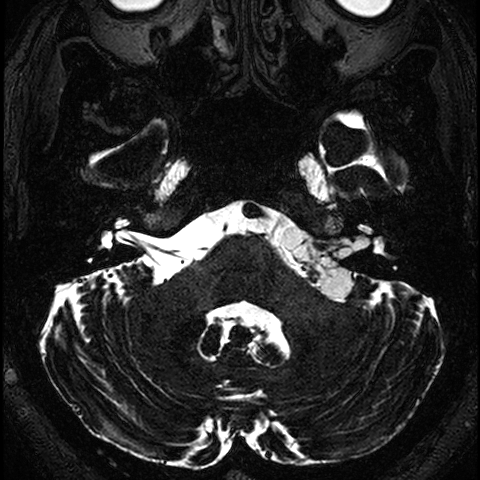
Routine clinical MRI of the inner ear region (axial, 3 T), male patient; right side of the patient on the left.
High-resolution T2-weighted (DRIVE) image, slice 16/40 from the bottom; slice spacing 0.5 mm.
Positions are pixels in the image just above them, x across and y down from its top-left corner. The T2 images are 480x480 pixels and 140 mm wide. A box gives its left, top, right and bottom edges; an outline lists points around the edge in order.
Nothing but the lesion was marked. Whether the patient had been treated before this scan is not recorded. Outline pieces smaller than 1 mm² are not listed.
On the patient's left side there is a vestibular schwannoma: outline (287, 228), (283, 236), (284, 247), (292, 252), (302, 265), (308, 285), (325, 298), (350, 297), (354, 283), (351, 280), (351, 271), (344, 263), (355, 250), (365, 248), (371, 241), (367, 237), (319, 239), (298, 226). Longest in-plane diameter 27 mm, perpendicular width 22 mm. Compared with the bright fluid it appears gray.
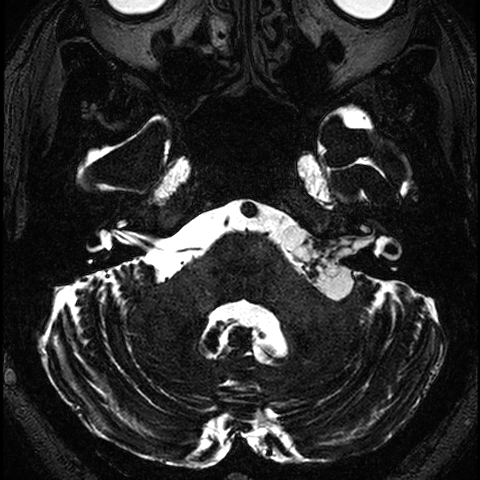
Slice 18 of 40, 1 mm higher.
The tumor on this image: outline (288, 226), (283, 233), (284, 246), (295, 260), (303, 263), (301, 274), (308, 283), (331, 301), (350, 295), (354, 288), (353, 274), (340, 262), (351, 257), (367, 242), (356, 241), (352, 235), (320, 238), (297, 224). Longest in-plane diameter 27 mm, perpendicular width 21 mm.
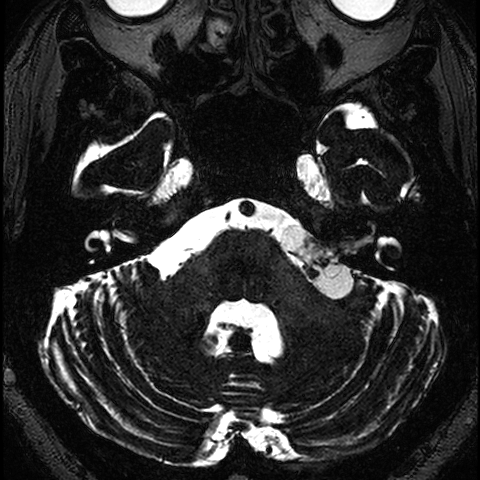
Slice 20 of 40, 1 mm higher.
The tumor on this image: outline (285, 227), (279, 246), (284, 253), (290, 251), (302, 260), (300, 272), (319, 295), (333, 301), (348, 297), (354, 286), (352, 271), (340, 259), (358, 254), (359, 247), (373, 237), (368, 235), (354, 243), (330, 247), (297, 223). Longest in-plane diameter 28 mm, perpendicular width 24 mm.
These levels pass through the middle part of the tumor, which is 13 mm tall in all.